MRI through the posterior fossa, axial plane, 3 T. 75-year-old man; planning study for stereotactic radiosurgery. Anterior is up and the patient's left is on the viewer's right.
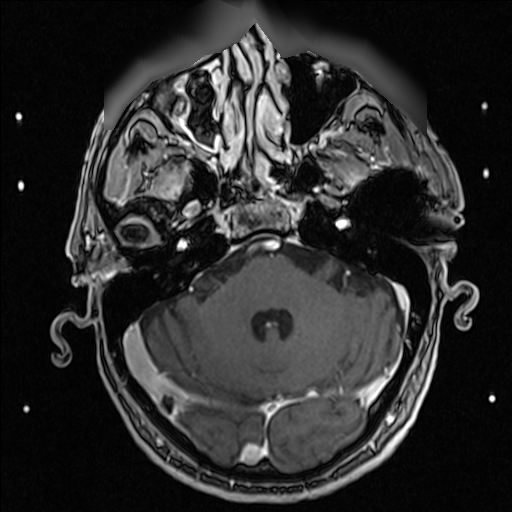
Slice 34 of 120, post-gadolinium T1-weighted (1.5 mm spacing, numbered from below).
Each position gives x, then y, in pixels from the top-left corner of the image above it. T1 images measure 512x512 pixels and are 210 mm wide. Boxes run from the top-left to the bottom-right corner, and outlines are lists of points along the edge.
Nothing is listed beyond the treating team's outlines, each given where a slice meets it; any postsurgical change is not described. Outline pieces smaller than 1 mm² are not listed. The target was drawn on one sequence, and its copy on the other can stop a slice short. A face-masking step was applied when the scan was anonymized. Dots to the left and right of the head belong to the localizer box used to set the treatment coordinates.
Cochlea on the right, box x1=170, y1=259, x2=175, y2=262.
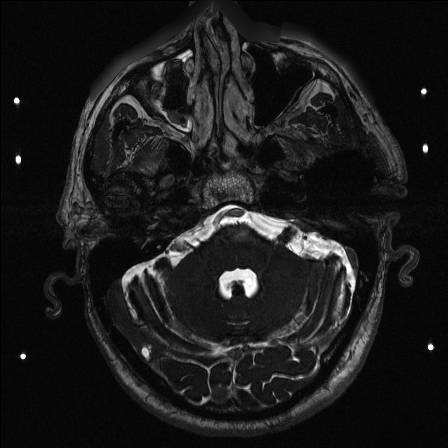
Nearly the same level, thin-slice T2-weighted CISS, slice 29/80.
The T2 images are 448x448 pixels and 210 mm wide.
Cochlea on the right, box x1=151, y1=224, x2=156, y2=227.
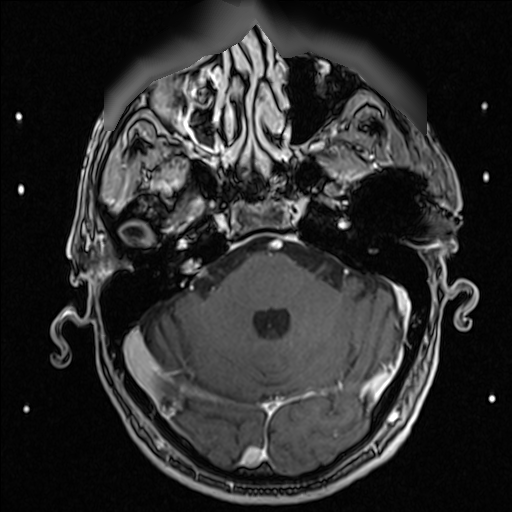
Post-gadolinium T1-weighted, one slice higher (35/120).
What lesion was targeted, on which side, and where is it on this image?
Right vestibular schwannoma: box x1=182, y1=259, x2=207, y2=277. It measures 10 x 6.4 mm on this slice (longest diameter and the width at right angles to it). The lesion enhances. The tumor's outline begins on this slice and continues upward.
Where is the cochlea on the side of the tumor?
Cochlea on the right, 2 parts, box x1=170, y1=256, x2=175, y2=262; box x1=180, y1=254, x2=183, y2=258.
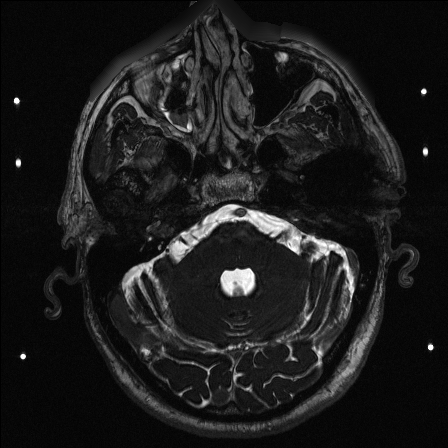
Nearly the same level, thin-slice T2-weighted CISS, slice 30/80.
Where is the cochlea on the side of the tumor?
Cochlea on the right, 2 parts, box x1=147, y1=226, x2=150, y2=230; box x1=157, y1=221, x2=160, y2=225.
These levels pass through the lower part of a right vestibular schwannoma that spans 9 mm from bottom to top.
At their closest over all slices, the outlines of the tumor and the cochlea are 1.3 mm apart.